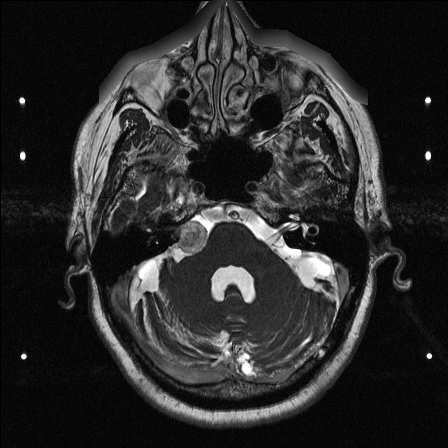
Axial MRI of the head at 1.5 T in a 76-year-old female patient, acquired for Gamma Knife radiosurgery planning. The patient's right is on the left of the image.
Slice 28 of 80, CISS (1.5 mm spacing, numbered from below).
FINDINGS:
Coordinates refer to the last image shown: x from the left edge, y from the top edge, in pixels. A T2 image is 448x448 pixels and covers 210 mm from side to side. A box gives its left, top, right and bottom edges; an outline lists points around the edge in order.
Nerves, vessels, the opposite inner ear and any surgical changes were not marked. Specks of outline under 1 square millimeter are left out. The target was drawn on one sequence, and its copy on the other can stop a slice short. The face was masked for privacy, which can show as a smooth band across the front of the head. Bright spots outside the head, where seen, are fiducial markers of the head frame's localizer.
There is a right-sided vestibular schwannoma (acoustic neuroma), box [171, 221, 207, 254]. It measures 18 x 16 mm on this slice (longest diameter and the width at right angles to it). It is darker than the cerebrospinal fluid.
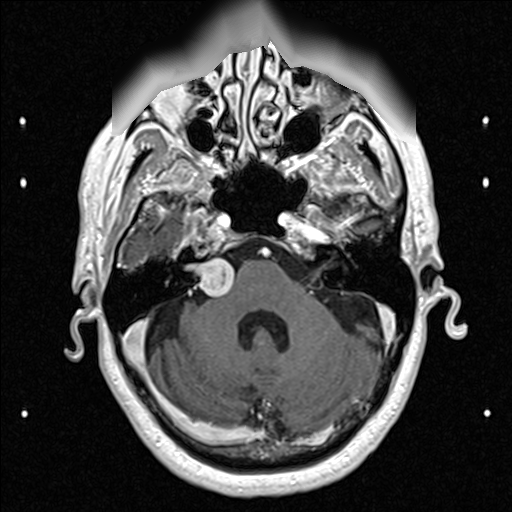
Contrast-enhanced T1-weighted image at about the same level (slice 38 of 120).
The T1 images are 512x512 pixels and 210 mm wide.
The tumor on this image: box [186, 258, 234, 297]. It measures 20 x 16 mm on this slice (longest diameter and the width at right angles to it). The lesion enhances.
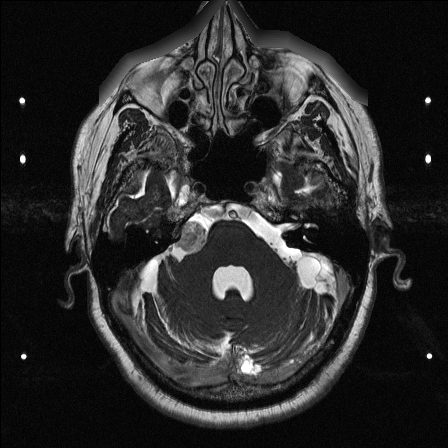
Slice 29 of 80, CISS.
The tumor on this image: box [178, 222, 207, 254]. It measures 15 x 13 mm on this slice (longest diameter and the width at right angles to it). Its signal is lower than that of CSF on this sequence.
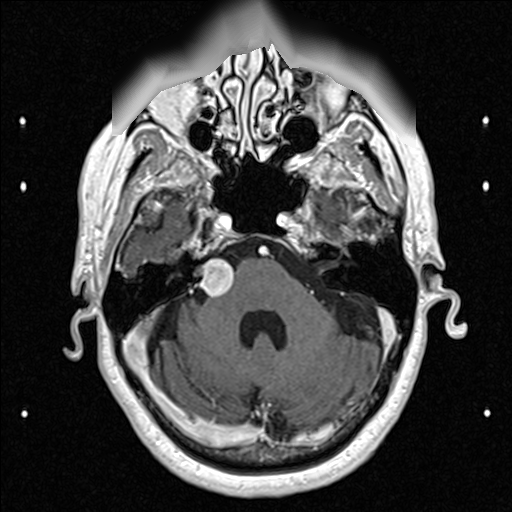
Contrast-enhanced T1-weighted image at about the same level (slice 39 of 120).
The tumor on this image: box [199, 259, 233, 297]. It measures 16 x 14 mm on this slice (longest diameter and the width at right angles to it). The lesion enhances fairly homogeneously.
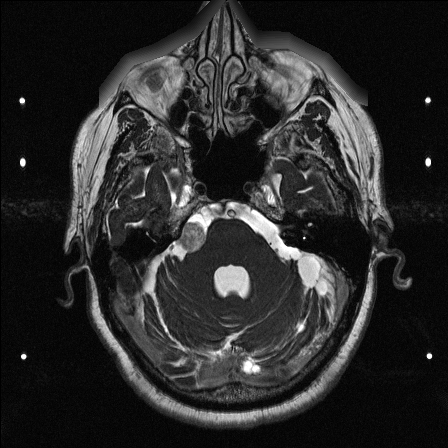
Slice 30 of 80, CISS.
The tumor on this image: box [180, 222, 206, 252]. It measures 14 x 12 mm on this slice (longest diameter and the width at right angles to it). Its signal is lower than that of CSF on this sequence.
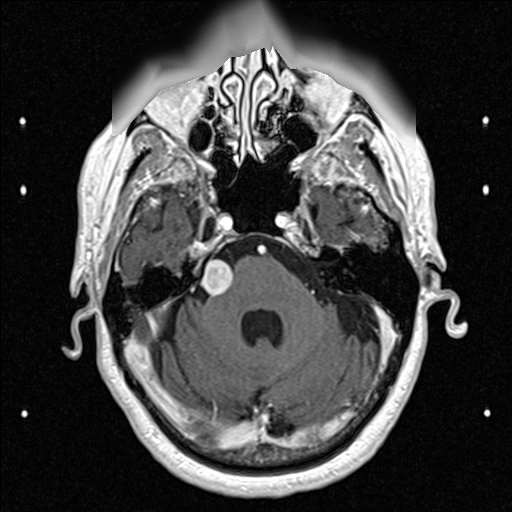
Contrast-enhanced T1-weighted image at about the same level (slice 40 of 120).
The tumor on this image: box [202, 260, 233, 296]. It measures 15 x 13 mm on this slice (longest diameter and the width at right angles to it).
Summary:
These levels pass through the middle part of the tumor, which is 16 mm tall in all.